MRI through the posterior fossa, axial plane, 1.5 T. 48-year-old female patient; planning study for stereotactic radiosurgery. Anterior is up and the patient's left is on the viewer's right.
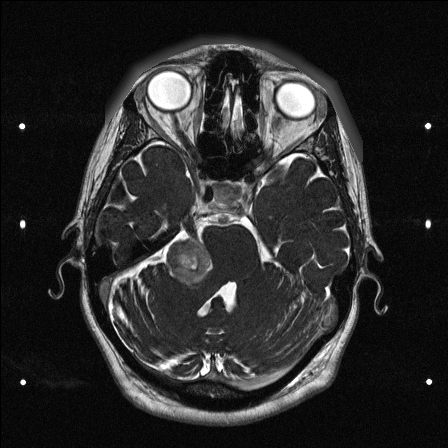
Slice 35 of 80, high-resolution T2-weighted (CISS) (1.5 mm spacing, numbered from below).
Findings:
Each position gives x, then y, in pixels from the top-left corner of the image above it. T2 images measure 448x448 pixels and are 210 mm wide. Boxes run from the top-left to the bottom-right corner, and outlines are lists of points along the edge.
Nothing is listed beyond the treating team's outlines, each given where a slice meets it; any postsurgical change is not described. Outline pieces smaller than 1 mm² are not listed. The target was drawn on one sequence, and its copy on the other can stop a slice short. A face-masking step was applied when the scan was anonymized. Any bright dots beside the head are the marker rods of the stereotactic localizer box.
Right vestibular schwannoma: outline [211, 259], [210, 266], [205, 276], [187, 285], [181, 283], [176, 278], [167, 261], [169, 247], [172, 244], [190, 239], [196, 241], [207, 251]. Longest in-plane diameter 22 mm, perpendicular width 21 mm. Compared with the bright fluid it appears gray.
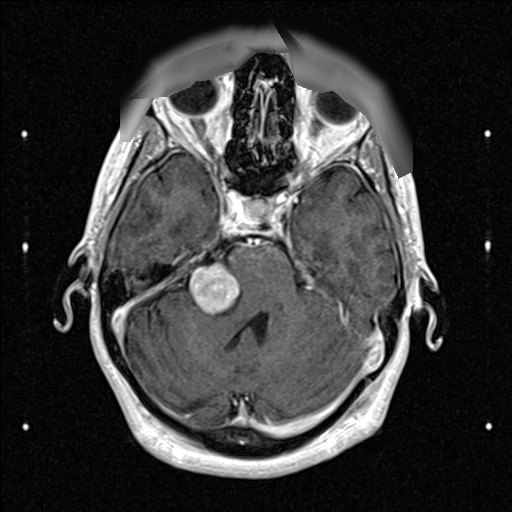
Contrast-enhanced T1-weighted image at about the same level (slice 43 of 120).
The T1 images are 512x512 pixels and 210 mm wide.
Schwannoma, outline [190, 289], [192, 272], [195, 269], [216, 263], [222, 264], [235, 277], [240, 286], [239, 294], [232, 305], [214, 315], [206, 313], [200, 308]. Longest in-plane diameter 22 mm, perpendicular width 21 mm. Enhancement is strong and mostly uniform.
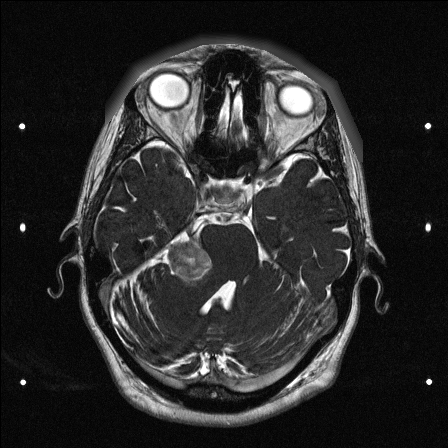
Slice 36 of 80, high-resolution T2-weighted (CISS).
Schwannoma, outline [210, 267], [199, 278], [184, 281], [175, 274], [171, 268], [168, 257], [171, 248], [173, 246], [184, 243], [194, 243], [208, 254], [210, 258]. Longest in-plane diameter 21 mm, perpendicular width 18 mm.
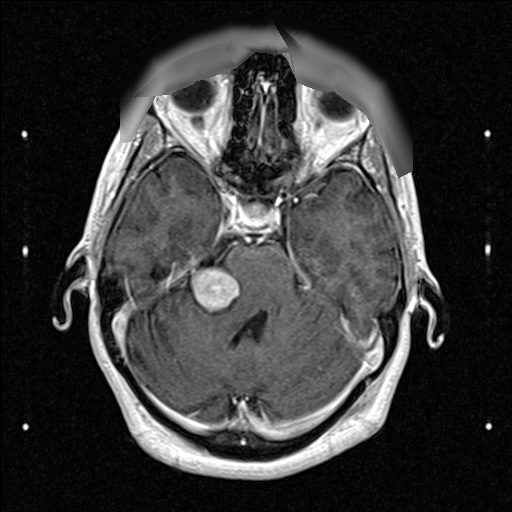
Contrast-enhanced T1-weighted image at about the same level (slice 44 of 120).
Schwannoma, outline [239, 296], [227, 307], [218, 310], [209, 311], [199, 303], [195, 296], [192, 284], [196, 271], [208, 268], [221, 269], [236, 280], [239, 285]. Longest in-plane diameter 20 mm, perpendicular width 18 mm. It enhances strongly and fairly evenly.
IMPRESSION:
These levels pass through the upper part of the tumor, which is 32 mm tall in all.